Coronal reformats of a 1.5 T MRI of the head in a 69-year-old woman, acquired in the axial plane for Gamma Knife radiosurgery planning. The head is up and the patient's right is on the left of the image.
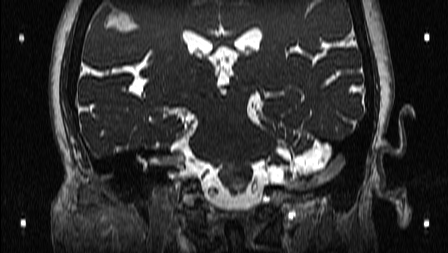
CISS, coronal plane.
FINDINGS:
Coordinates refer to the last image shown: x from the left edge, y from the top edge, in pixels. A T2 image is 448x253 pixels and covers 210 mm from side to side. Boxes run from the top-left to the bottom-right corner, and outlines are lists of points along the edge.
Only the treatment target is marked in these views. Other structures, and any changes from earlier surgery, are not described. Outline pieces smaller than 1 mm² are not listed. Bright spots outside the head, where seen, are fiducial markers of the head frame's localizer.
Right vestibular schwannoma: box (x1=158 y1=147 x2=185 y2=169). It measures 13 mm from side to side and 10 mm from top to bottom in this plane. Compared with the bright fluid it appears gray.
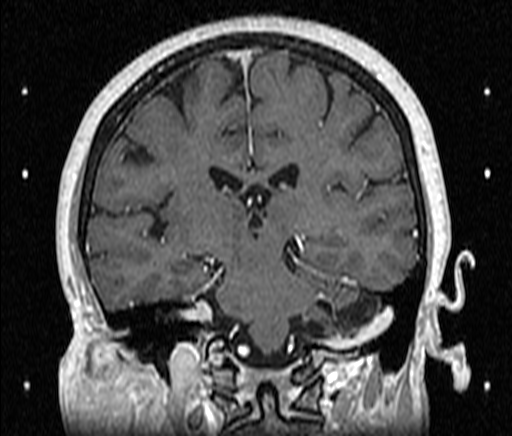
Contrast-enhanced T1-weighted, same coronal plane.
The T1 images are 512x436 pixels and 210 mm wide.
Tumor: box (x1=181 y1=299 x2=212 y2=324). It measures 13 mm from side to side and 10 mm from top to bottom in this plane. The lesion enhances.
IMPRESSION:
From the outlines on all axial T1 slices, the tumor spans 14 mm from side to side, 10 mm from front to back and 10 mm from bottom to top; its volume is 0.51 cm³.